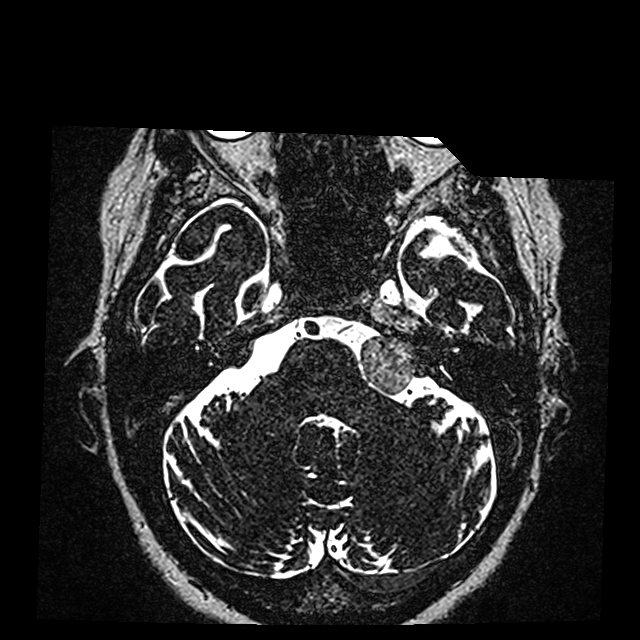
Axial 1.5 T MRI through the temporal bones and posterior fossa of a woman; standard radiological display.
Heavily T2-weighted image, slice 30/72 from the bottom; slice spacing 0.6 mm.
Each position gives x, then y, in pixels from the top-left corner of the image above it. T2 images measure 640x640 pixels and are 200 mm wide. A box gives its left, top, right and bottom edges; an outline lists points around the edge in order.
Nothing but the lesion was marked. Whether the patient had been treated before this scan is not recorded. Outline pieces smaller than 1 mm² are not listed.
Left vestibular schwannoma: box {"x1": 360, "y1": 336, "x2": 419, "y2": 394}. It measures 20 x 18 mm on this slice (longest diameter and the width at right angles to it). Its signal is lower than that of CSF on this sequence.
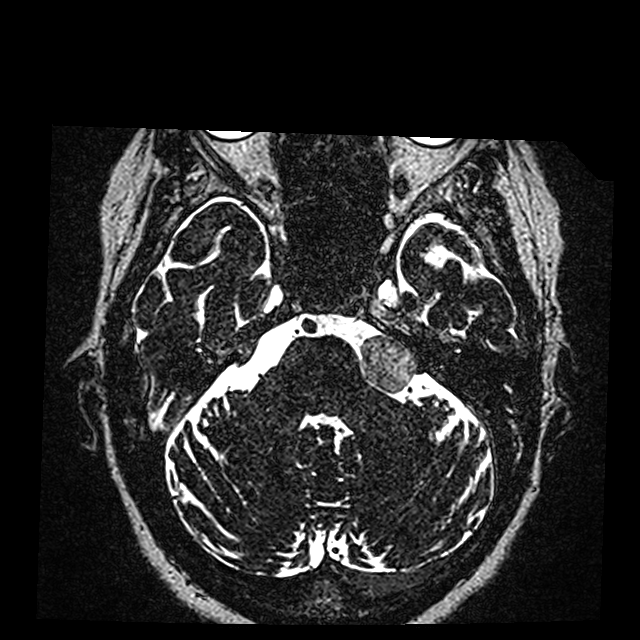
Slice 32 of 72, 1.2 mm higher.
Tumor: box {"x1": 360, "y1": 336, "x2": 417, "y2": 395}. It measures 20 x 17 mm on this slice (longest diameter and the width at right angles to it). Its signal is lower than that of CSF on this sequence.
These levels pass through the middle part of a left vestibular schwannoma that spans 17 mm from bottom to top.